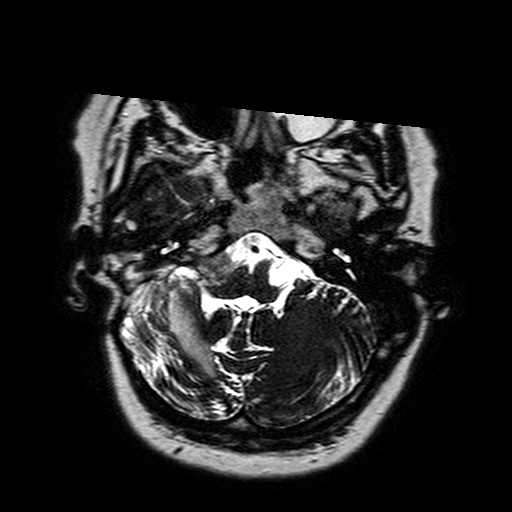
Axial 1.5 T MRI through the temporal bones and posterior fossa of a woman; standard radiological display.
T2-weighted 3D DRIVE image, slice 31/72 from the bottom; slice spacing 0.6 mm.
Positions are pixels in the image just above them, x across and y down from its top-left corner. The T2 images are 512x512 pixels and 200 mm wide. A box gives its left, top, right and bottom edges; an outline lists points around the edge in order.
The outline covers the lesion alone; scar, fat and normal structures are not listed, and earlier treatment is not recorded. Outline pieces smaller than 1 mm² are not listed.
Acoustic neuroma (vestibular schwannoma) on the right, box {"x1": 184, "y1": 252, "x2": 232, "y2": 282}. Longest in-plane diameter 20 mm, perpendicular width 13 mm. Its signal is lower than that of CSF on this sequence.
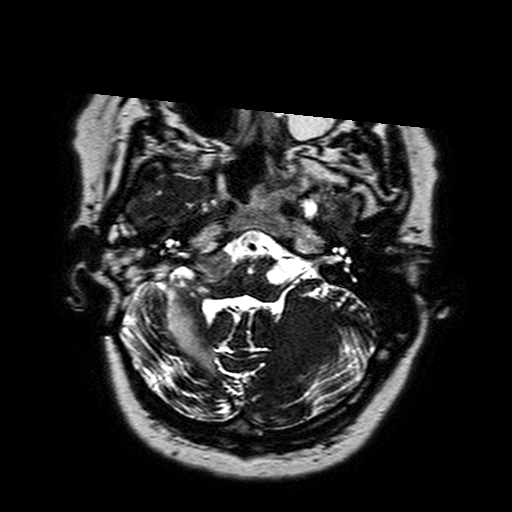
Slice 33 of 72, 1.2 mm higher.
The tumor on this image: box {"x1": 192, "y1": 251, "x2": 230, "y2": 283}. Longest in-plane diameter 16 mm, perpendicular width 15 mm.
These levels pass through the lower part of the tumor, which is 20 mm tall in all.